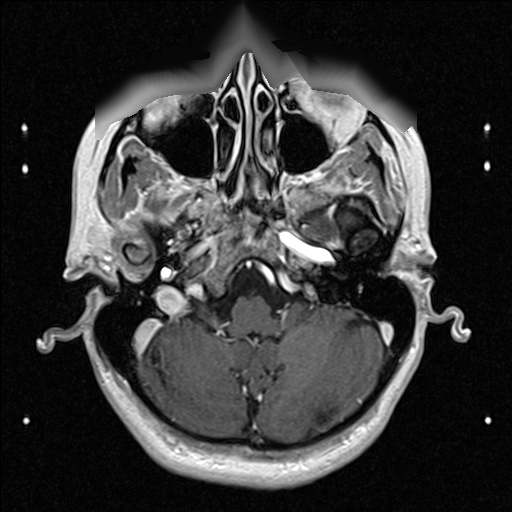
Stereotactic planning MRI (1.5 T), axial, 53-year-old female patient. Standard radiological display.
T1-weighted with contrast image, slice 28/120 from the bottom; slice spacing 1.5 mm.
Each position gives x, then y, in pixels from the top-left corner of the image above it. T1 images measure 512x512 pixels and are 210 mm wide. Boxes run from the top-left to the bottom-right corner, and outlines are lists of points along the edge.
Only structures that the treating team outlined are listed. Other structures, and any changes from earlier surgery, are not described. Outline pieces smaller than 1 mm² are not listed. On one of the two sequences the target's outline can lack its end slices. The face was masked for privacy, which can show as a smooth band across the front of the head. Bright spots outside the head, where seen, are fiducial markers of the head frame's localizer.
Left vestibular schwannoma (acoustic neuroma): box {"left": 305, "top": 285, "right": 315, "bottom": 297}. It measures 5.6 x 3.4 mm on this slice (longest diameter and the width at right angles to it). The lesion enhances. This is the lowest slice with a tumor outline.
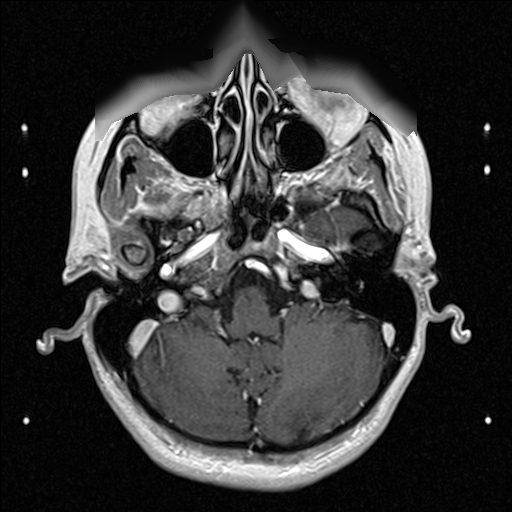
Slice 29 of 120, T1-weighted with contrast.
Schwannoma, outline [303,281], [310,281], [315,285], [320,294], [318,298], [307,298], [302,294], [301,292]. It measures 9.4 x 6.2 mm on this slice (longest diameter and the width at right angles to it). The lesion enhances fairly homogeneously.
These levels pass through the lower part of the tumor, which is 12 mm tall in all.